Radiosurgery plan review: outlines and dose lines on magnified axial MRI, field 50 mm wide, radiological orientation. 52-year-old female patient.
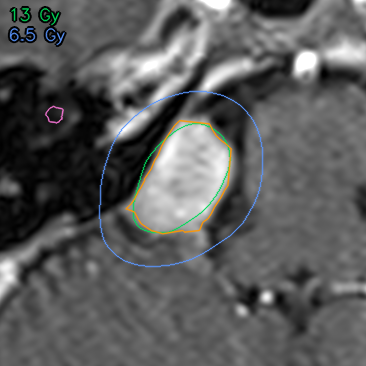
Lower level, post-gadolinium T1-weighted.
FINDINGS:
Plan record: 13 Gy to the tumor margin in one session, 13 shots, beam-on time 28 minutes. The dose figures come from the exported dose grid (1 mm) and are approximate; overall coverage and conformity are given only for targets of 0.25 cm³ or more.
A right vestibular schwannoma is outlined in orange. The prescription dose of 13 Gy is drawn in green and the 6.5 Gy isodose in blue. The pink line outlines the right cochlea. The prescription line covers about 91% of the target on this slice. The cochlea lies outside the 6.5 Gy line on this slice.
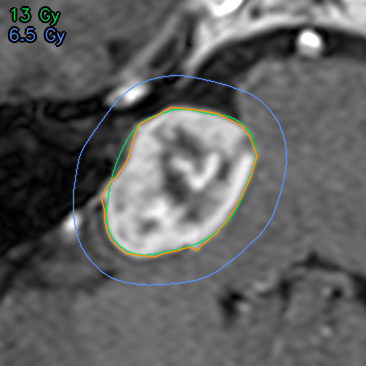
Level of the largest cross-section, post-gadolinium T1-weighted.
The prescription line covers about 98% of the target on this slice.
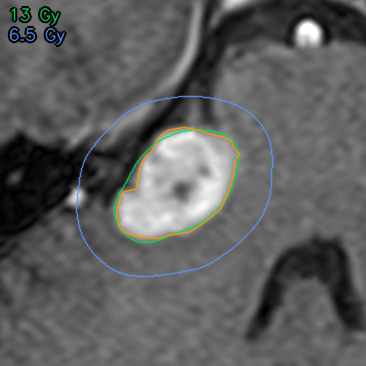
Upper level, post-gadolinium T1-weighted.
The prescription line covers about 98% of the target on this slice.
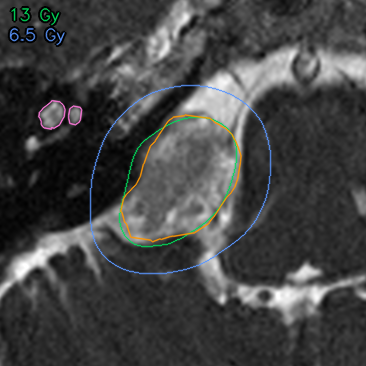
Thin-slice T2-weighted CISS, level of the cochlea.
The prescription line covers about 97% of the target on this slice. The cochlea lies outside the 6.5 Gy line on this slice.
IMPRESSION:
The 13 Gy line is the 50% isodose (maximum about 26 Gy). It encloses 3.7 cm³ and covers about 96% of the 3.6 cm³ target, with selectivity near 0.93, a Paddick index near 0.89 and a gradient index near 2.6.
Whole-cochlea dose: mean ~3 Gy, maximum ~3.9 Gy.